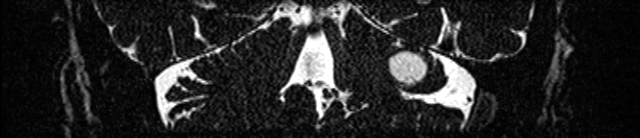
Routine clinical MRI of the inner ear region (coronal, 1.5 T), man; right side of the patient on the left. The slices were reformatted from a 3D acquisition.
T2-weighted, slice 84 of 100 (counted from the front, 0.4 mm apart).
FINDINGS:
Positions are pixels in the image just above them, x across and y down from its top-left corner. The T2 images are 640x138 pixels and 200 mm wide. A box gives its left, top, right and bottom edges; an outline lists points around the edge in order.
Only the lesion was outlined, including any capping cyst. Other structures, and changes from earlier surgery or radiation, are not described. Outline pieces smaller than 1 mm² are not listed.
Left acoustic neuroma (vestibular schwannoma): outline (391 53), (388 60), (387 71), (391 77), (399 83), (400 87), (415 87), (417 82), (425 81), (430 71), (430 65), (428 64), (427 59), (423 58), (422 54), (416 53), (414 49), (399 49), (398 52). Longest in-plane diameter 14 mm, perpendicular width 12 mm.
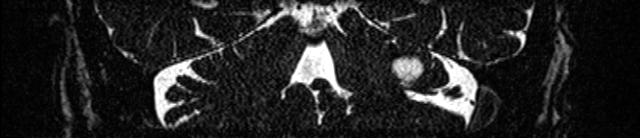
Slice 87 of 100, 1.2 mm further back.
Tumor: outline (392 58), (390 71), (399 82), (421 81), (425 70), (427 70), (427 65), (423 63), (423 59), (409 56), (407 53), (400 53), (400 55). Longest in-plane diameter 12 mm, perpendicular width 9.3 mm.
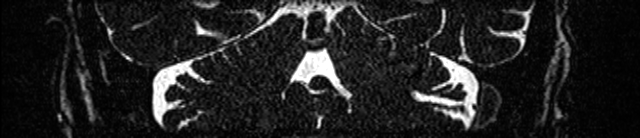
Slice 90 of 100, 1.2 mm further back.
Tumor: outline (395 70), (398 71), (399 73), (401 73), (402 76), (404 76), (404 77), (415 77), (416 76), (415 75), (416 71), (423 70), (424 65), (409 65), (407 63), (399 63), (399 65), (395 66). Longest in-plane diameter 9.2 mm, perpendicular width 5.1 mm.
Summary:
These levels pass through the back part of a left acoustic neuroma (vestibular schwannoma) that spans 29 mm from front to back.